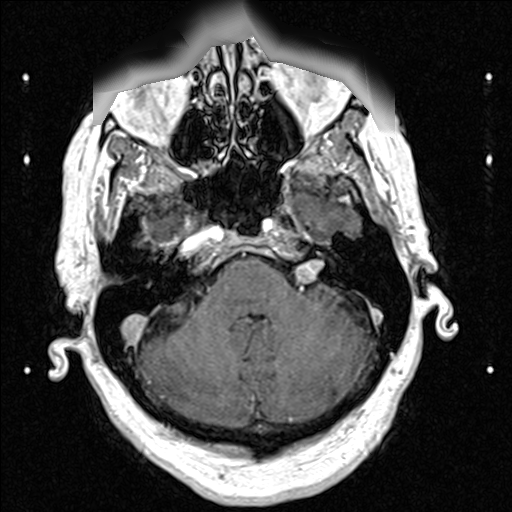
MRI through the posterior fossa, axial plane, 1.5 T. 66-year-old woman; planning study for stereotactic radiosurgery. Anterior is up and the patient's left is on the viewer's right.
Slice 43 of 120, post-gadolinium T1-weighted (1.5 mm spacing, numbered from below).
Findings:
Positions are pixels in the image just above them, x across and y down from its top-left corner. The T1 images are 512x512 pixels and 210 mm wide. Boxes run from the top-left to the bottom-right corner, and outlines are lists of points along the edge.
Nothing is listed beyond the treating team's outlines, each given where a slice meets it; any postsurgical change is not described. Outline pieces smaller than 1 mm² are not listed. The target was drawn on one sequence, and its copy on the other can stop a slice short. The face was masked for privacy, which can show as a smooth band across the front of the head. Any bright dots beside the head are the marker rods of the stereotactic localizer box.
On the patient's left side there is an acoustic neuroma (vestibular schwannoma): outline (297,278), (295,271), (298,266), (314,260), (322,260), (324,262), (324,266), (318,273), (314,281), (307,284), (303,283). It measures 13 x 8.4 mm on this slice (longest diameter and the width at right angles to it). The lesion enhances fairly homogeneously.
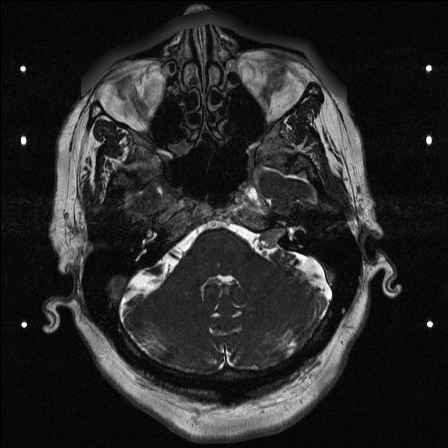
Heavily T2-weighted 3D CISS image at about the same level (slice 23 of 80).
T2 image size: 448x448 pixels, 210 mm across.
Schwannoma, outline (284,230), (284,233), (279,239), (275,246), (269,249), (266,249), (260,244), (259,238), (261,234), (273,228), (282,229). It measures 13 x 8.4 mm on this slice (longest diameter and the width at right angles to it). Compared with the bright fluid it appears gray.
Left cochlea: box (x1=280 y1=221 x2=286 y2=226).
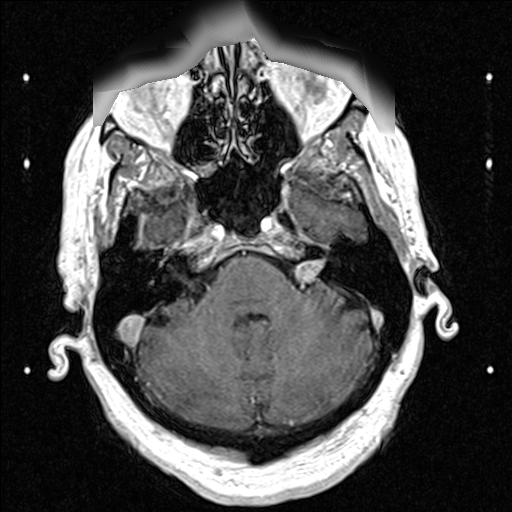
Slice 44 of 120, post-gadolinium T1-weighted.
Schwannoma, outline (296,277), (295,270), (296,266), (299,264), (307,261), (325,260), (323,267), (312,281), (306,283), (298,280). It measures 14 x 8.7 mm on this slice (longest diameter and the width at right angles to it). The lesion enhances.
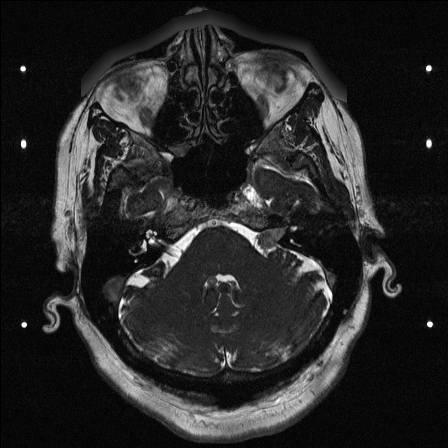
Heavily T2-weighted 3D CISS image at about the same level (slice 24 of 80).
Schwannoma, outline (285,228), (283,235), (274,247), (268,248), (261,246), (259,243), (259,237), (260,234), (262,232), (271,229). It measures 14 x 8.7 mm on this slice (longest diameter and the width at right angles to it).
Summary:
Largest axial size 14 x 8.7 mm, craniocaudal extent 9 mm, volume 0.43 cm³ (from the T1 outlines on all slices).
At their closest over all slices, the outlines of the tumor and the cochlea are 1.5 mm apart.